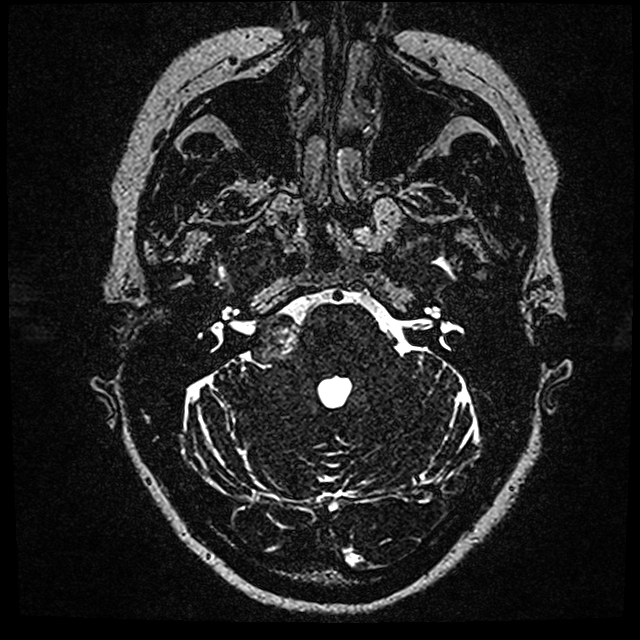
Routine MRI of the internal auditory meatuses and cerebellopontine angles, axial plane, 1.5 T, female patient. The patient's left is on the viewer's right.
High-resolution T2-weighted (SPACE) image, slice 37/72 from the bottom; slice spacing 0.6 mm.
Findings:
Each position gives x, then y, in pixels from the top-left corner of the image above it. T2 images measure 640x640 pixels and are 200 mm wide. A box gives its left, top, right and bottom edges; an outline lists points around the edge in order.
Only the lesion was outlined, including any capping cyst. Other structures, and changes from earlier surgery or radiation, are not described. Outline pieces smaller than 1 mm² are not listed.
There is a right-sided acoustic neuroma (vestibular schwannoma), box [252, 314, 305, 362]. On this slice it is 18 mm along its longest axis and 15 mm across. It is darker than the cerebrospinal fluid.
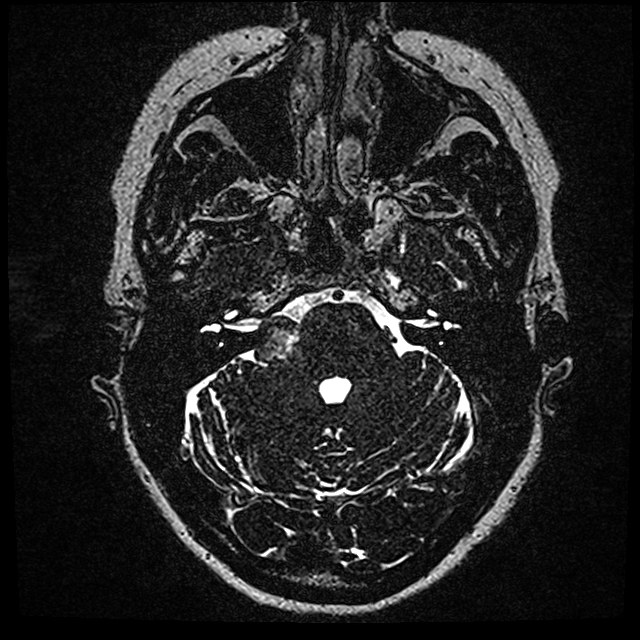
Slice 39 of 72, 1.2 mm higher.
Schwannoma, box [257, 316, 303, 363]. On this slice it is 16 mm along its longest axis and 16 mm across. It is darker than the cerebrospinal fluid.
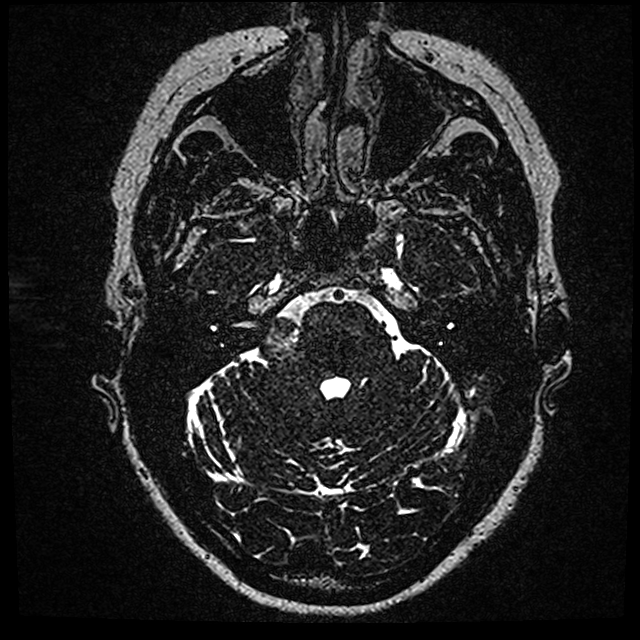
Slice 41 of 72, 1.2 mm higher.
Schwannoma, box [260, 319, 303, 362]. On this slice it is 15 mm along its longest axis and 15 mm across.
IMPRESSION:
These levels pass through the upper part of the tumor, which is 15 mm tall in all.